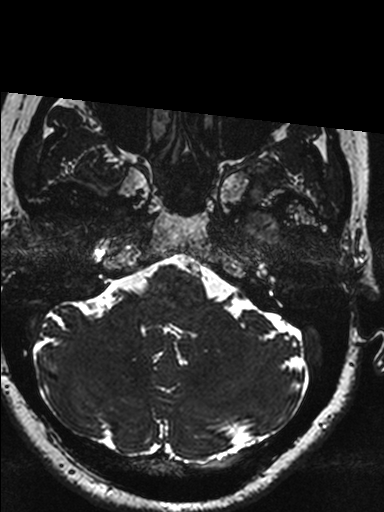
Axial 1.5 T MRI through the temporal bones and posterior fossa of a woman; standard radiological display. The slices are somewhat oblique; heights and depths follow the stack.
Slice 30 of 64, heavily T2-weighted 3D CISS (0.7 mm spacing, numbered from below).
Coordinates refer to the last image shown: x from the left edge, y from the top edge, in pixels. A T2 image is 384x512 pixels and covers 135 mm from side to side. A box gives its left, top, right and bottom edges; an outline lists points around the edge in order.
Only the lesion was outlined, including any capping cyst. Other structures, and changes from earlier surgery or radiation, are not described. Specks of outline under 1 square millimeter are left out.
Vestibular schwannoma (acoustic neuroma) on the left, box {"left": 238, "top": 291, "right": 246, "bottom": 298}. Longest in-plane diameter 3.5 mm, perpendicular width 2.3 mm. This slice clips the lower edge of the tumor.
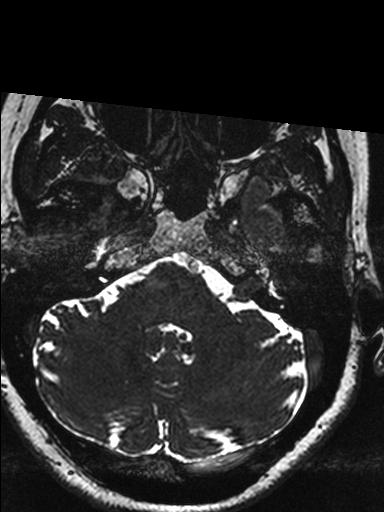
Slice 32 of 64.
The tumor on this image: box {"left": 235, "top": 275, "right": 264, "bottom": 303}. Longest in-plane diameter 12 mm, perpendicular width 8.1 mm. Compared with the bright fluid it appears gray.
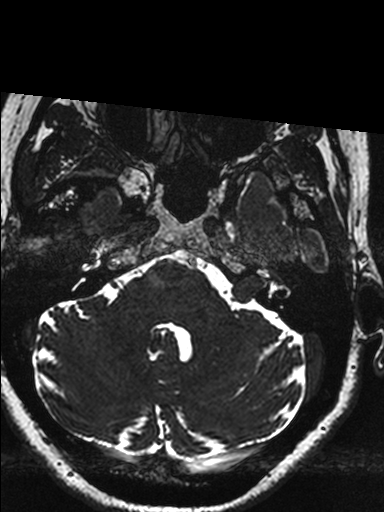
Slice 34 of 64.
The tumor on this image: box {"left": 232, "top": 273, "right": 269, "bottom": 305}. Longest in-plane diameter 14 mm, perpendicular width 9.8 mm. Its signal is lower than that of CSF on this sequence.
Largest axial size 14 x 9.8 mm, craniocaudal extent 7 mm, volume 0.41 cm³ (from the T2 outlines on all slices).